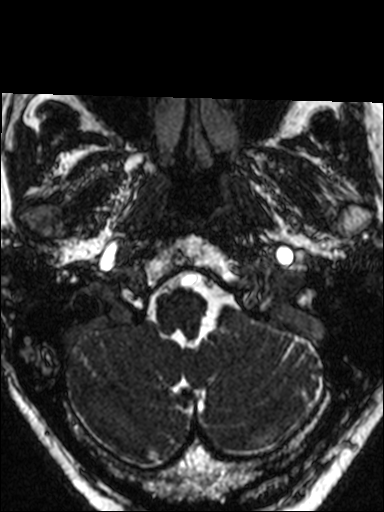
Axial 1.5 T MRI through the temporal bones and posterior fossa of a male patient; standard radiological display.
Slice 26 of 88, CISS (0.7 mm spacing, numbered from below).
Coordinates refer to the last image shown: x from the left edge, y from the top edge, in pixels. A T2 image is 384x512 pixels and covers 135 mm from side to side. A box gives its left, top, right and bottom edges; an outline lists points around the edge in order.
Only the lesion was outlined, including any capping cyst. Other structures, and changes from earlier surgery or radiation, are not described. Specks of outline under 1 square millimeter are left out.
There is a left-sided acoustic neuroma (vestibular schwannoma), outline (225, 304), (219, 312), (219, 316), (217, 320), (219, 325), (225, 330), (227, 330), (228, 332), (234, 332), (237, 334), (244, 332), (249, 326), (249, 323), (250, 323), (249, 317), (239, 312), (233, 306), (230, 306), (229, 304). It measures 12 x 10 mm on this slice (longest diameter and the width at right angles to it). Compared with the bright fluid it appears gray.
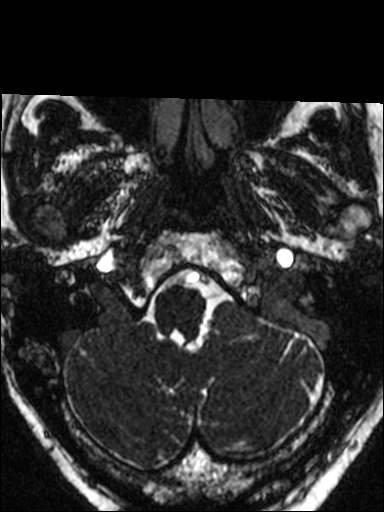
Slice 28 of 88.
Tumor: outline (216, 306), (212, 315), (213, 326), (223, 340), (234, 341), (239, 337), (251, 334), (255, 330), (256, 319), (251, 312), (239, 308), (234, 302), (223, 301). It measures 16 x 14 mm on this slice (longest diameter and the width at right angles to it). Compared with the bright fluid it appears gray.
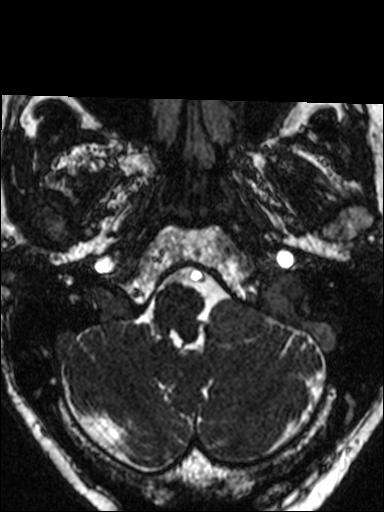
Slice 30 of 88.
Tumor: outline (209, 314), (208, 329), (214, 342), (223, 345), (234, 344), (258, 336), (267, 327), (267, 317), (262, 312), (229, 299), (217, 302). It measures 21 x 16 mm on this slice (longest diameter and the width at right angles to it). It is darker than the cerebrospinal fluid.
These levels pass through the lower part of the tumor, which is 43 mm tall in all.